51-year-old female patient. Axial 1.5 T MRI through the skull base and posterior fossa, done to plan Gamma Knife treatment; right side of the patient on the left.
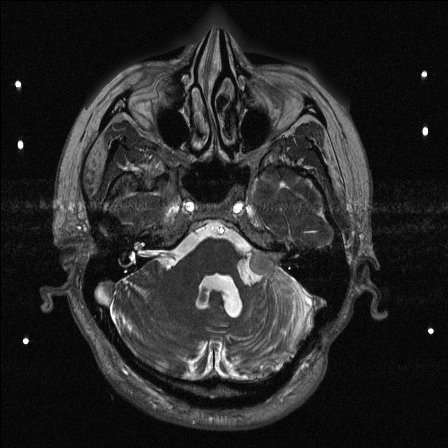
Slice 12 of 80, high-resolution T2-weighted (CISS) (1.5 mm spacing, numbered from below).
Findings:
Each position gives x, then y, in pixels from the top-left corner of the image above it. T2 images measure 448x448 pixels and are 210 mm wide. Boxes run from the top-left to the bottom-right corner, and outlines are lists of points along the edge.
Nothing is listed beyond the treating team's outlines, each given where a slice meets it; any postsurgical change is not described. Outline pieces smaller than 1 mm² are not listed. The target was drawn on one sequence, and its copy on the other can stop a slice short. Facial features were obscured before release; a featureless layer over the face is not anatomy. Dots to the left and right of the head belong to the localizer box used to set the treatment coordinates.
Left acoustic neuroma (vestibular schwannoma): box {"x1": 250, "y1": 248, "x2": 279, "y2": 275}. It measures 14 x 14 mm on this slice (longest diameter and the width at right angles to it). It is darker than the cerebrospinal fluid.
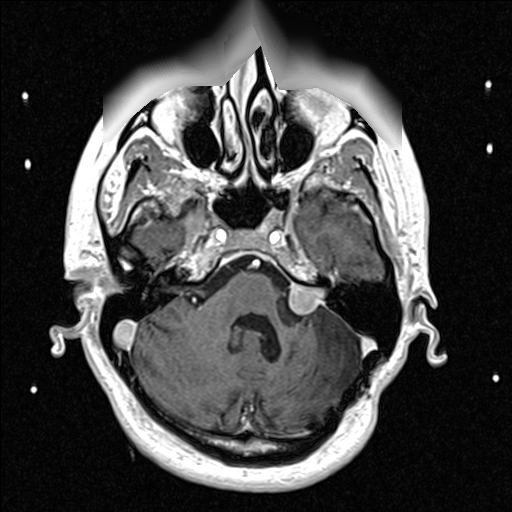
Contrast-enhanced T1-weighted 3D gradient-echo image at about the same level (slice 36 of 120).
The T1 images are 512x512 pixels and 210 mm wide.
Schwannoma, box {"x1": 289, "y1": 283, "x2": 324, "y2": 314}. It measures 16 x 14 mm on this slice (longest diameter and the width at right angles to it). It enhances strongly and fairly evenly.
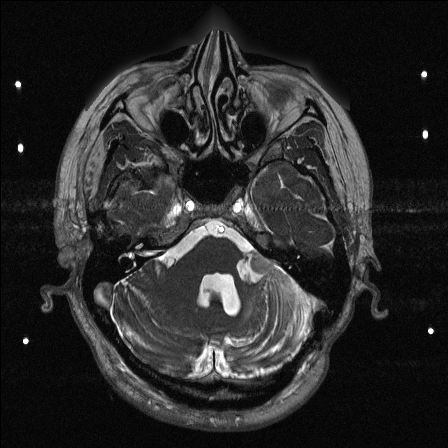
Slice 13 of 80, high-resolution T2-weighted (CISS).
Schwannoma, box {"x1": 250, "y1": 249, "x2": 274, "y2": 274}. It measures 13 x 9.2 mm on this slice (longest diameter and the width at right angles to it). It is darker than the cerebrospinal fluid.
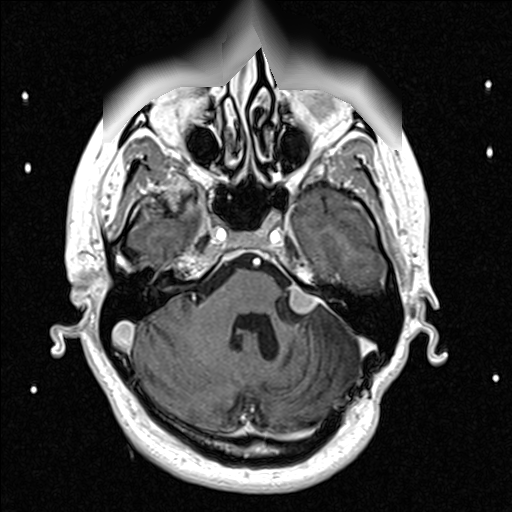
Contrast-enhanced T1-weighted 3D gradient-echo image at about the same level (slice 37 of 120).
Schwannoma, box {"x1": 290, "y1": 284, "x2": 318, "y2": 314}. It measures 14 x 9.8 mm on this slice (longest diameter and the width at right angles to it).
IMPRESSION:
These levels pass through the middle part of the tumor, which is 15 mm tall in all.